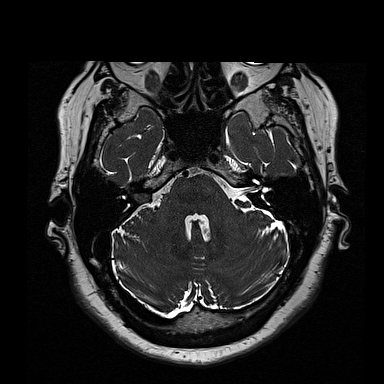
Axial MRI of the internal auditory canals at 3 T in a female patient, from routine clinical care. The patient's right is on the left of the image.
Slice 40 of 60, heavily T2-weighted (0.5 mm spacing, numbered from below).
FINDINGS:
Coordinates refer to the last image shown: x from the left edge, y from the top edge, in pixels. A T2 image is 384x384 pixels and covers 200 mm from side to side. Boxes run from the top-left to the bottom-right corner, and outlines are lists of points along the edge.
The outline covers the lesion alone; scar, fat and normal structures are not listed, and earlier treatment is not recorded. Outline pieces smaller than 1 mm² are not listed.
Right vestibular schwannoma: box (x1=132 y1=193 x2=151 y2=204). On this slice it is 11 mm along its longest axis and 7.4 mm across. Its signal is lower than that of CSF on this sequence.
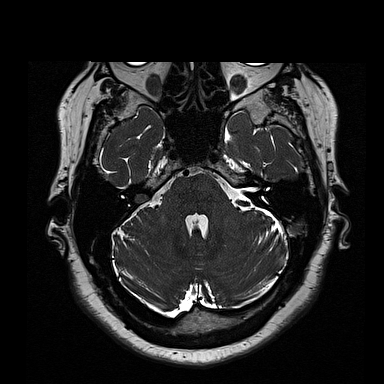
1 mm higher: slice 42/60.
The tumor on this image: box (x1=134 y1=193 x2=149 y2=203). On this slice it is 8 mm along its longest axis and 5.6 mm across.
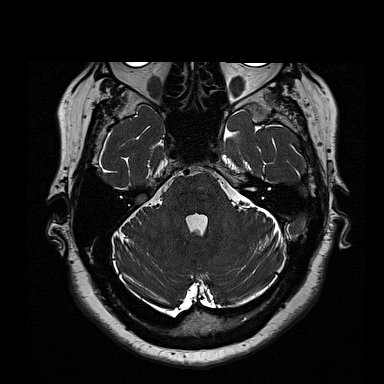
1 mm higher: slice 44/60.
The tumor on this image: box (x1=135 y1=193 x2=148 y2=205). On this slice it is 7.4 mm along its longest axis and 5.4 mm across. Its signal is lower than that of CSF on this sequence.
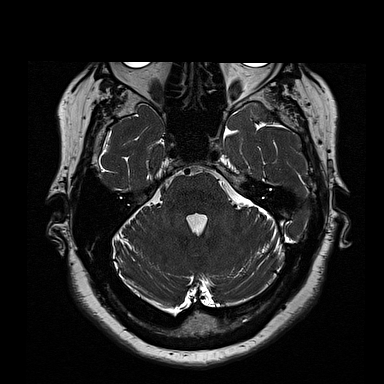
1 mm higher: slice 46/60.
The tumor on this image: box (x1=138 y1=195 x2=146 y2=205). On this slice it is 6 mm along its longest axis and 3.8 mm across.
Summary:
These levels pass through the upper part of a right vestibular schwannoma that spans 8 mm from bottom to top.